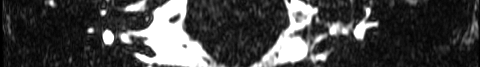
Coronal 3 T MRI through the temporal bones and posterior fossa of a man; standard radiological display.
T2-weighted, slice 46 of 85 (counted from the front, 0.3 mm apart).
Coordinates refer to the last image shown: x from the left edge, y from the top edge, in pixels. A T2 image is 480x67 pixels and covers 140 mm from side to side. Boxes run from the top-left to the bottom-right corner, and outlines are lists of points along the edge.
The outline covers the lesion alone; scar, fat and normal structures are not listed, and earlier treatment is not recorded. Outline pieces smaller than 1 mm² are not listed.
There is a left-sided vestibular schwannoma, outline (327 25), (324 23), (318 23), (315 20), (315 17), (313 17), (312 22), (300 31), (299 36), (302 38), (304 43), (314 44), (312 38), (317 34), (327 32). It measures 8.8 x 7.6 mm on this slice (longest diameter and the width at right angles to it).
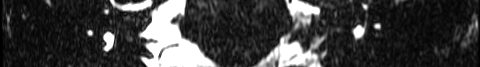
1.2 mm further back: slice 50/85.
Schwannoma, outline (330 31), (322 23), (321 17), (311 16), (312 21), (309 25), (296 27), (295 30), (291 31), (292 35), (288 42), (289 44), (297 42), (301 50), (307 50), (311 44), (318 44), (317 38), (319 36), (327 35). It measures 13 x 9.3 mm on this slice (longest diameter and the width at right angles to it). Compared with the bright fluid it appears gray.
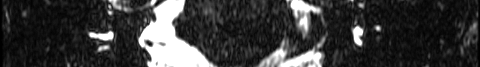
1.2 mm further back: slice 54/85.
Schwannoma, outline (322 15), (311 14), (311 25), (309 27), (298 27), (289 32), (289 37), (286 40), (286 52), (289 57), (294 58), (301 53), (308 52), (315 44), (321 44), (324 35), (330 34), (329 29), (322 22), (324 18). It measures 16 x 9.7 mm on this slice (longest diameter and the width at right angles to it).
These levels pass through the front part of a left vestibular schwannoma that spans 14 mm from front to back.